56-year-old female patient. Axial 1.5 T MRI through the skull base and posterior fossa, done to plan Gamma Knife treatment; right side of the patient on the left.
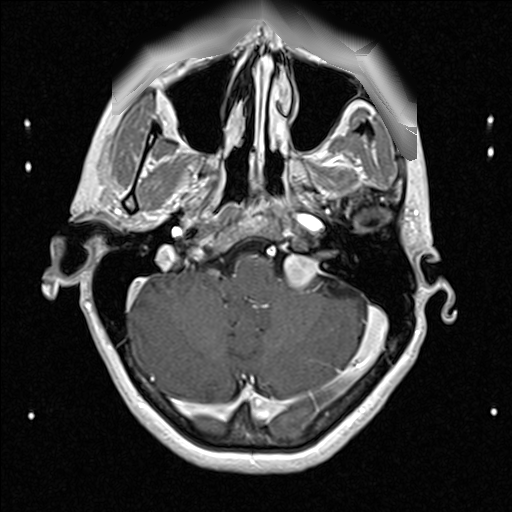
Post-gadolinium T1-weighted, slice 31 of 120 (counted upward, 1.5 mm apart).
Findings:
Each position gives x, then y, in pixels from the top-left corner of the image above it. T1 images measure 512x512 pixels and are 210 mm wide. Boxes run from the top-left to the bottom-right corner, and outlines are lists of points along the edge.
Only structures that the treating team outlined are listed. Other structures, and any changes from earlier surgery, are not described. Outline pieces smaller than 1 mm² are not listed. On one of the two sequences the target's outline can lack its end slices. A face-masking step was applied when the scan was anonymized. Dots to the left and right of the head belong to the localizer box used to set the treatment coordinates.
Vestibular schwannoma on the left, outline (315 260), (319 265), (315 276), (308 284), (303 288), (290 286), (284 269), (286 258), (294 254). Longest in-plane diameter 15 mm, perpendicular width 14 mm. The lesion enhances fairly homogeneously.
Cochlea on the left, box {"x1": 330, "y1": 241, "x2": 340, "y2": 253}.
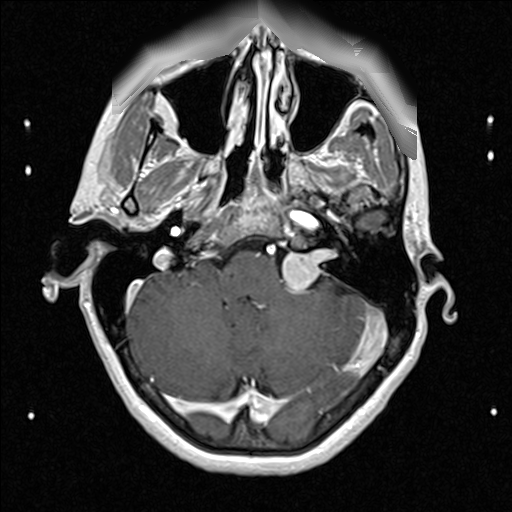
Slice 32 of 120, post-gadolinium T1-weighted.
Schwannoma, outline (334 253), (334 257), (318 264), (321 273), (305 290), (295 291), (288 287), (283 273), (283 262), (288 254), (308 254), (316 250), (325 248), (330 249). Longest in-plane diameter 24 mm, perpendicular width 16 mm. The lesion enhances fairly homogeneously.
Cochlea on the left, box {"x1": 330, "y1": 241, "x2": 342, "y2": 254}.
Summary:
These levels pass through the lower part of the tumor, which is 16 mm tall in all.
Over all slices, the tumor's outline comes within 1 mm of the cochlea's.